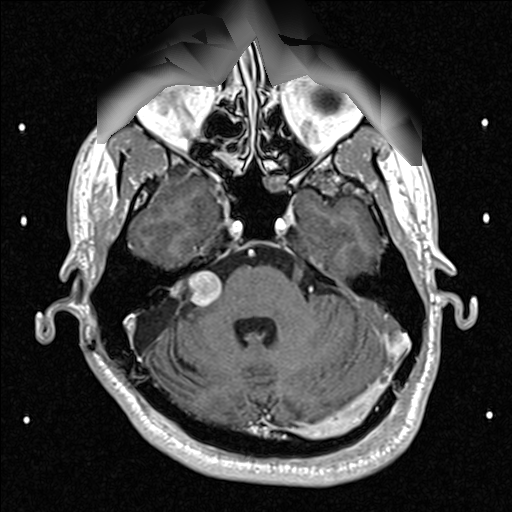
MRI through the posterior fossa, axial plane, 1.5 T. 37-year-old male patient; planning study for stereotactic radiosurgery. Anterior is up and the patient's left is on the viewer's right.
Contrast-enhanced T1-weighted, slice 49 of 120 (counted upward, 1.5 mm apart).
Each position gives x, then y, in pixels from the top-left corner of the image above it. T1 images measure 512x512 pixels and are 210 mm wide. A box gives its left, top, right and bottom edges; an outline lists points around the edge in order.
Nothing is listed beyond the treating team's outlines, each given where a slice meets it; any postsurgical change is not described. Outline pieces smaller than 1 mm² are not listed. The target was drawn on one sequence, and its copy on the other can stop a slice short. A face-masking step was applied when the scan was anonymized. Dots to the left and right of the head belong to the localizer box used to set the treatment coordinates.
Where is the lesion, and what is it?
Right acoustic neuroma (vestibular schwannoma): outline (191 300), (195 291), (189 284), (190 278), (203 271), (210 272), (216 276), (221 285), (220 293), (218 298), (205 306), (198 305). On this slice it is 14 mm along its longest axis and 14 mm across. The lesion enhances fairly homogeneously.
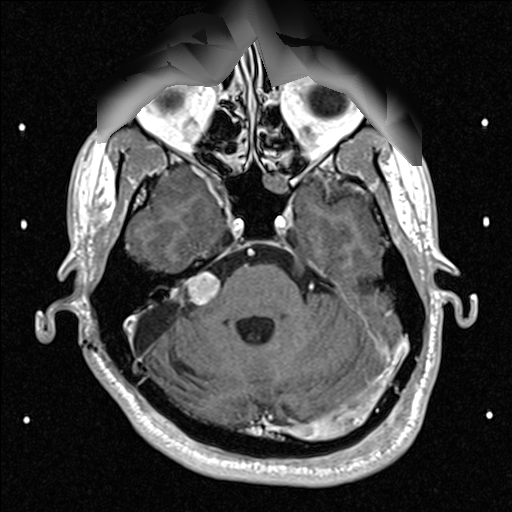
Contrast-enhanced T1-weighted, one slice higher (50/120).
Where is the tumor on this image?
The tumor on this image: outline (190 300), (192 298), (188 286), (186 284), (189 279), (205 272), (210 273), (219 281), (219 288), (216 294), (207 303), (202 305), (198 305). On this slice it is 14 mm along its longest axis and 12 mm across.
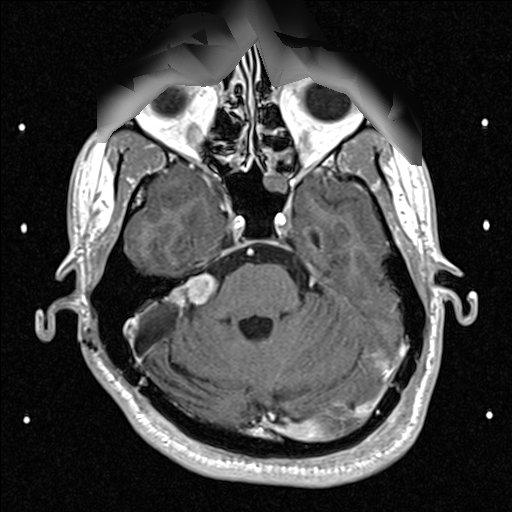
Contrast-enhanced T1-weighted, one slice higher (51/120).
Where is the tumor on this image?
The tumor on this image: outline (216 285), (215 290), (209 296), (206 302), (198 305), (191 301), (188 296), (189 289), (186 288), (189 280), (205 274), (213 278). On this slice it is 13 mm along its longest axis and 11 mm across.
These levels pass through the upper part of a right acoustic neuroma (vestibular schwannoma) that spans 20 mm from bottom to top.